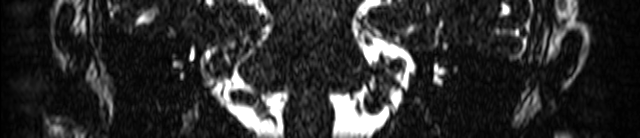
Routine clinical MRI of the inner ear region (coronal, 1.5 T), male patient; right side of the patient on the left. The slices were reformatted from a 3D acquisition.
Slice 45 of 60, T2-weighted (0.4 mm spacing, numbered from anterior to posterior).
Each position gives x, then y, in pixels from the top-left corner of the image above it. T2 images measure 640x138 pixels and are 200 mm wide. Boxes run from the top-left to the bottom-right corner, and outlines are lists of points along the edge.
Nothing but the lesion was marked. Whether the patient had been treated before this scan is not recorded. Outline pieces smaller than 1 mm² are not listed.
On the patient's left side there is a vestibular schwannoma: outline (x=404, y=59), (x=397, y=57), (x=391, y=63), (x=382, y=66), (x=381, y=72), (x=377, y=74), (x=375, y=87), (x=365, y=95), (x=364, y=104), (x=367, y=107), (x=379, y=110), (x=389, y=104), (x=390, y=90), (x=401, y=85), (x=401, y=80), (x=396, y=76), (x=400, y=69), (x=405, y=68). On this slice it is 19 mm along its longest axis and 8.9 mm across. Its signal is lower than that of CSF on this sequence.
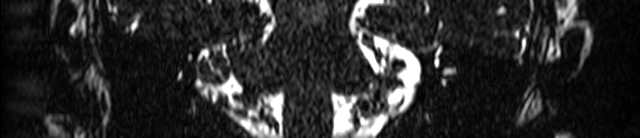
1.2 mm further back: slice 48/60.
The tumor on this image: outline (x=403, y=59), (x=395, y=59), (x=391, y=62), (x=392, y=71), (x=390, y=73), (x=376, y=75), (x=379, y=82), (x=371, y=88), (x=369, y=95), (x=365, y=95), (x=366, y=104), (x=373, y=104), (x=375, y=110), (x=388, y=104), (x=390, y=90), (x=402, y=85), (x=397, y=74), (x=405, y=67). On this slice it is 18 mm along its longest axis and 8.6 mm across. It is darker than the cerebrospinal fluid.
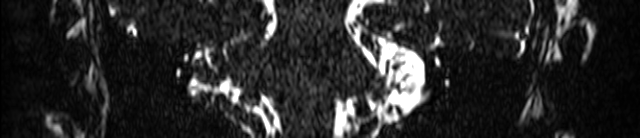
1.2 mm further back: slice 51/60.
The tumor on this image: 4 small parts within box x1=371, y1=62, x2=401, y2=99.
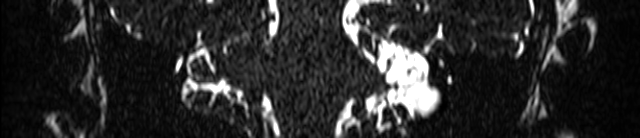
1.2 mm further back: slice 54/60.
The tumor on this image: box x1=379, y1=84, x2=385, y2=89. On this slice it is 2.2 mm along its longest axis and 1.8 mm across.
These levels pass through the back part of a left vestibular schwannoma that spans 15 mm from front to back.